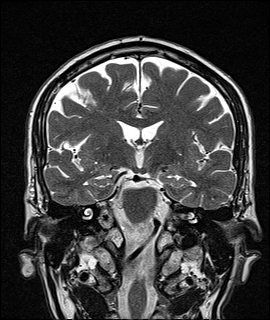
Routine MRI of the internal auditory meatuses and cerebellopontine angles, coronal plane, 1.5 T, male patient. The patient's left is on the viewer's right.
Slice 6 of 15, T2-weighted (2.2 mm spacing, numbered from anterior to posterior).
FINDINGS:
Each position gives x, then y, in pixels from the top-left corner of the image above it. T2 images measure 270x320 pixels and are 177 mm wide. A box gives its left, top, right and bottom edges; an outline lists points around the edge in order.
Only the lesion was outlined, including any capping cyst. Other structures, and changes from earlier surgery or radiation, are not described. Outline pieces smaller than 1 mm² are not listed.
Left vestibular schwannoma: box {"x1": 185, "y1": 215, "x2": 191, "y2": 219}. On this slice it is 4.6 mm along its longest axis and 2.3 mm across. This slice clips the front edge of the tumor.
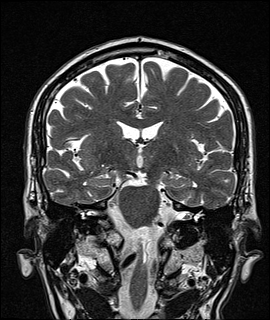
Slice 7 of 15.
Tumor: box {"x1": 184, "y1": 215, "x2": 193, "y2": 219}. On this slice it is 6.1 mm along its longest axis and 2.6 mm across.
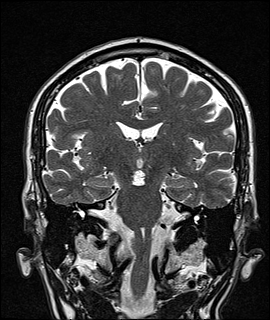
Slice 8 of 15.
Tumor: box {"x1": 184, "y1": 215, "x2": 193, "y2": 219}. On this slice it is 6.1 mm along its longest axis and 2.6 mm across. This slice clips the back edge of the tumor.
IMPRESSION:
Largest coronal size 6.1 x 2.6 mm, anteroposterior extent 6.6 mm, volume 0.05 cm³ (from the outlines on all slices).